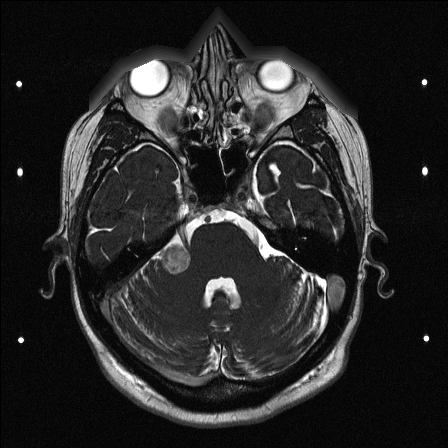
Axial MRI of the head at 1.5 T in a 48-year-old woman, acquired for Gamma Knife radiosurgery planning. The patient's right is on the left of the image.
Thin-slice T2-weighted CISS, slice 36 of 80 (counted upward, 1.5 mm apart).
Findings:
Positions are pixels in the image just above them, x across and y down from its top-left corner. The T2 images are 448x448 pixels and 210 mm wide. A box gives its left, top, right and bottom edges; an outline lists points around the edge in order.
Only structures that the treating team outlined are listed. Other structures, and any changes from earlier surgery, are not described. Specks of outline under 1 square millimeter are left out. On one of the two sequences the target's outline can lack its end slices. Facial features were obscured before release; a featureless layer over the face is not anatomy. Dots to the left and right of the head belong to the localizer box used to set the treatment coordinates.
There is a right-sided acoustic neuroma (vestibular schwannoma), box x1=160, y1=245, x2=191, y2=275. It measures 14 x 14 mm on this slice (longest diameter and the width at right angles to it). Its signal is lower than that of CSF on this sequence.
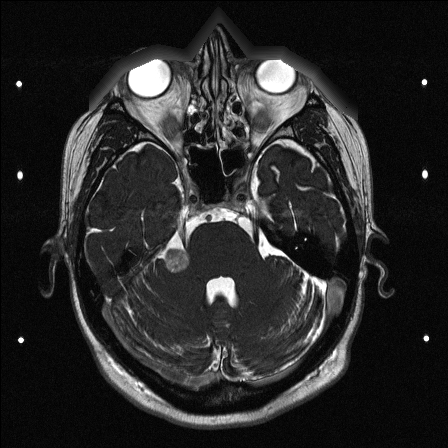
Slice 37 of 80, thin-slice T2-weighted CISS.
Schwannoma, box x1=165, y1=250, x2=190, y2=273. It measures 12 x 11 mm on this slice (longest diameter and the width at right angles to it).
Impression:
These levels pass through the upper part of the tumor, which is 14 mm tall in all.